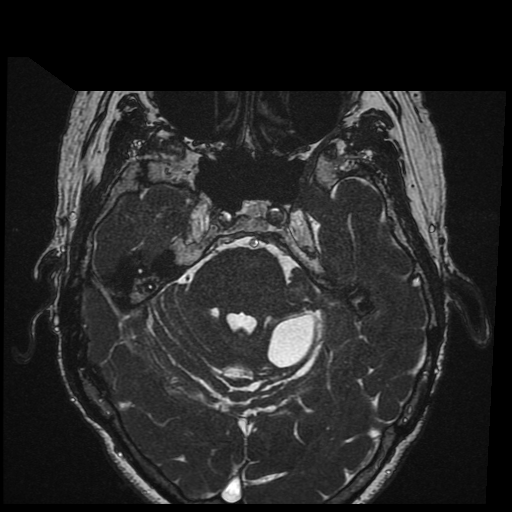
Routine clinical MRI of the inner ear region (axial, 1.5 T), woman; right side of the patient on the left.
Heavily T2-weighted 3D FIESTA, slice 55 of 72 (counted upward, 0.5 mm apart).
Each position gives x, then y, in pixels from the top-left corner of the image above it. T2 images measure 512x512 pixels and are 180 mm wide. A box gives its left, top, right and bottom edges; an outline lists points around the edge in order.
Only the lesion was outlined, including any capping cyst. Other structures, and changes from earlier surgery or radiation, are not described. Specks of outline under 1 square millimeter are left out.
On the patient's left side there is a vestibular schwannoma: 2 parts, outline (323, 310), (305, 312), (298, 317), (284, 320), (275, 327), (268, 349), (268, 356), (274, 364), (283, 367), (295, 366), (310, 352), (323, 331); outline (293, 268), (292, 274), (290, 276), (291, 281), (286, 286), (287, 299), (293, 303), (300, 303), (304, 300), (313, 301), (317, 299), (318, 293), (315, 290), (311, 280), (299, 268).
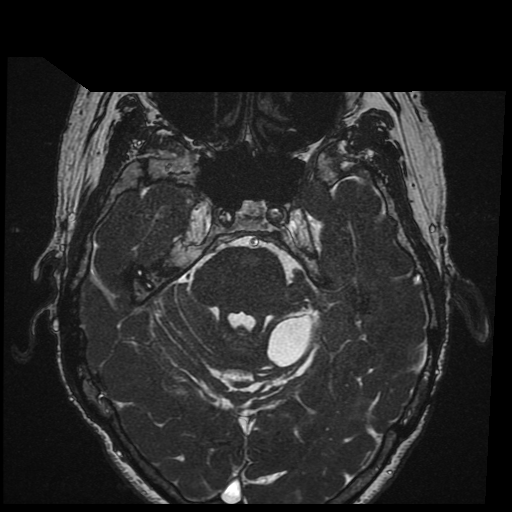
Slice 57 of 72, 1 mm higher.
The tumor on this image: 2 parts, outline (318, 312), (296, 311), (279, 321), (269, 338), (268, 358), (283, 366), (293, 363), (299, 358), (308, 346), (318, 325); outline (295, 269), (293, 272), (293, 283), (287, 287), (287, 297), (289, 301), (299, 302), (303, 299), (309, 299), (310, 301), (315, 300), (317, 294), (307, 282), (304, 273), (300, 269).
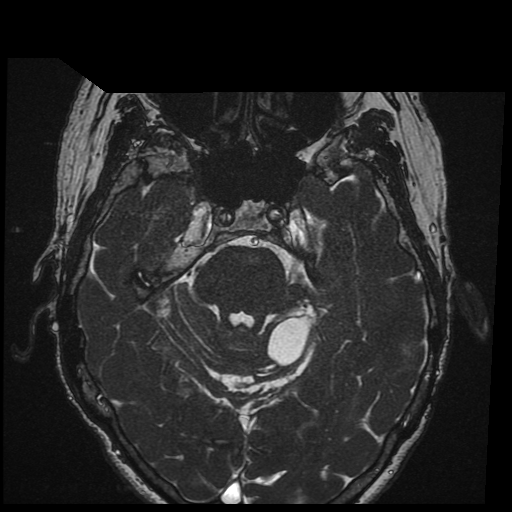
Slice 59 of 72, 1 mm higher.
The tumor on this image: 2 parts, outline (312, 306), (291, 314), (273, 329), (269, 337), (268, 354), (276, 362), (283, 365), (291, 365), (301, 355), (301, 350), (305, 344), (306, 336), (315, 315); outline (290, 284), (289, 288), (288, 288), (288, 292), (289, 292), (290, 298), (292, 300), (301, 300), (306, 296), (306, 290), (303, 288), (302, 285), (297, 284), (297, 283).
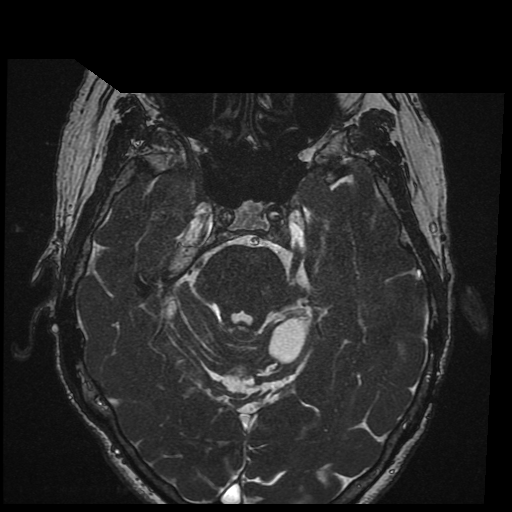
Slice 61 of 72, 1 mm higher.
The tumor on this image: 2 parts, outline (308, 317), (292, 317), (280, 324), (273, 332), (269, 344), (269, 353), (275, 359), (282, 363), (288, 363), (295, 359), (295, 356), (301, 350), (307, 337), (310, 326); box [290, 285, 306, 298].
These levels pass through the upper part of a left vestibular schwannoma that spans 30 mm from bottom to top.